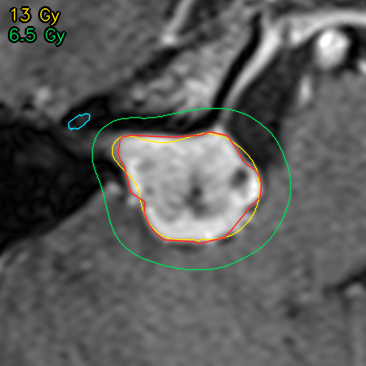
Close-up axial MR images (50 mm field) with the lines of a single-session Gamma Knife plan; 55-year-old man, patient's left on the viewer's right.
T1-weighted with contrast, largest cross-section of the target.
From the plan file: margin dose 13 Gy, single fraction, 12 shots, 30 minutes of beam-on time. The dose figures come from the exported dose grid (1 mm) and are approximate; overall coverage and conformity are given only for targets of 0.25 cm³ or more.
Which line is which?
A right acoustic neuroma (vestibular schwannoma) is outlined in red. The prescription dose of 13 Gy is drawn in yellow and the 6.5 Gy isodose in green. The cyan line outlines the right cochlea. The prescription line covers about 96% of the target on this slice. The cochlea lies outside the 6.5 Gy line on this slice.
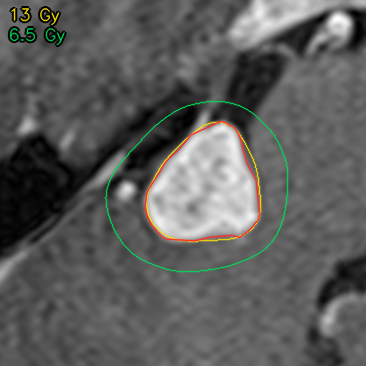
T1-weighted with contrast, upper part of the target.
The prescription line encloses essentially the whole target on this slice.
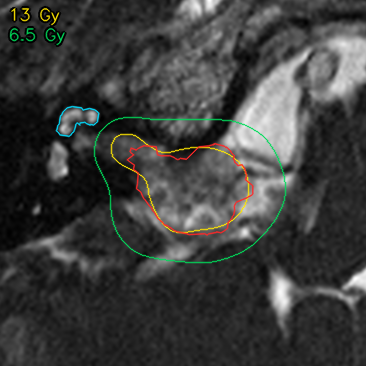
Cochlear level, high-resolution T2-weighted (CISS).
The prescription line covers about 93% of the target on this slice. The cochlea lies outside the 6.5 Gy line on this slice.
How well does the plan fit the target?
The target volume is 2.1 cm³ and the prescription isodose volume is 2.1 cm³. Coverage is about 94% and selectivity about 0.91, for a Paddick conformity index of about 0.85. The gradient index is about 2.9. The maximum dose is about 26 Gy, so the prescription falls on the 50% isodose.
Over all its slices, the cochlea receives a mean dose of about 2.8 Gy and a maximum of about 4.3 Gy.